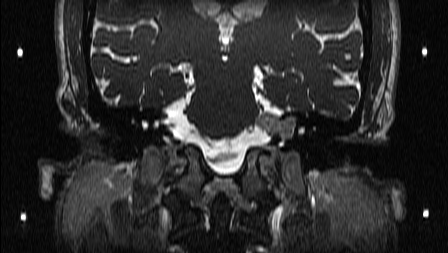
Stereotactic planning MRI (1.5 T), 52-year-old male patient, reformatted in the coronal plane from axial slices. Superior is up; the patient's left is on the viewer's right.
Coronal view, heavily T2-weighted 3D CISS.
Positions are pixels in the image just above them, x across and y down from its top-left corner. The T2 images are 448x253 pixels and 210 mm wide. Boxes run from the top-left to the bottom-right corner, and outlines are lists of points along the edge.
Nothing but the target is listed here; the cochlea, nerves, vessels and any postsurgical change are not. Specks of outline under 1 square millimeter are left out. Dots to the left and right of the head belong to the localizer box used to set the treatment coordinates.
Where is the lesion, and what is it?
On the patient's left side there is a vestibular schwannoma: box {"left": 256, "top": 111, "right": 296, "bottom": 139}. It measures 19 mm from side to side and 13 mm from top to bottom in this plane. Its signal is lower than that of CSF on this sequence.
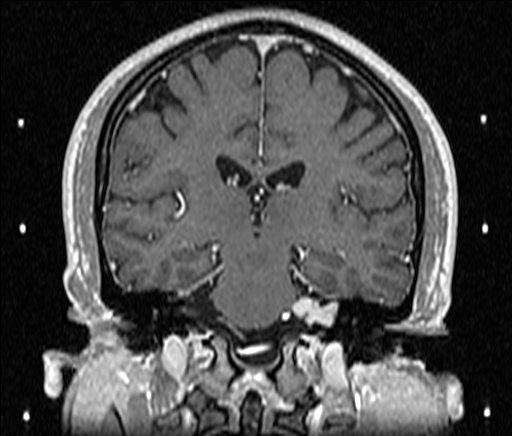
The same plane, contrast-enhanced T1-weighted 3D gradient-echo.
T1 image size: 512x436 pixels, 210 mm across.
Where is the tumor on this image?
The tumor on this image: box {"left": 292, "top": 296, "right": 338, "bottom": 328}. It measures 19 mm from side to side and 13 mm from top to bottom in this plane. It enhances and is brighter than brain.
From the outlines on all axial T1 slices, the tumor spans 19 mm from side to side, 12 mm from front to back and 14 mm from bottom to top; its volume is 1.0 cm³.